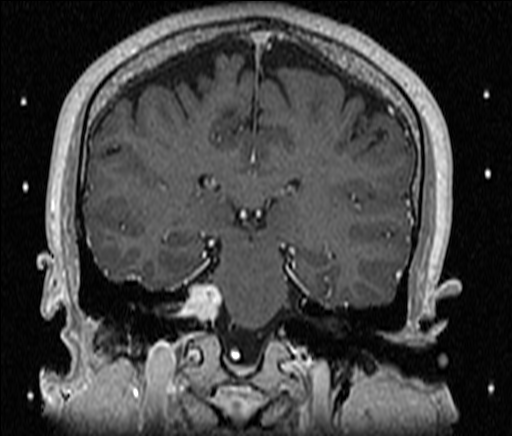
33-year-old man. Coronal views rebuilt from the axial 3D planning MRI (1.5 T), patient's right on the left.
Contrast-enhanced T1-weighted 3D gradient-echo, coronal plane 1 of 3, front to back.
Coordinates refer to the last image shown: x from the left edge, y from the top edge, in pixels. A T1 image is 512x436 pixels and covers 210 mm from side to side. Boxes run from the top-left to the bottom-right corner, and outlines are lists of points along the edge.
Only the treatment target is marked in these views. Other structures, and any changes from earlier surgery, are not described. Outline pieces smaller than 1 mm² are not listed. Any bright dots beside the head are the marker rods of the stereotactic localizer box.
On the patient's right side there is a vestibular schwannoma (acoustic neuroma): box x1=176, y1=284, x2=222, y2=320. Transverse 19 mm, craniocaudal 15 mm in this plane. Enhancement is strong and mostly uniform.
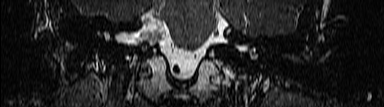
The same plane, T2-weighted 3D turbo spin-echo.
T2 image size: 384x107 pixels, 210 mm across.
Schwannoma, box x1=133, y1=19, x2=167, y2=46. Transverse 19 mm, craniocaudal 15 mm in this plane.
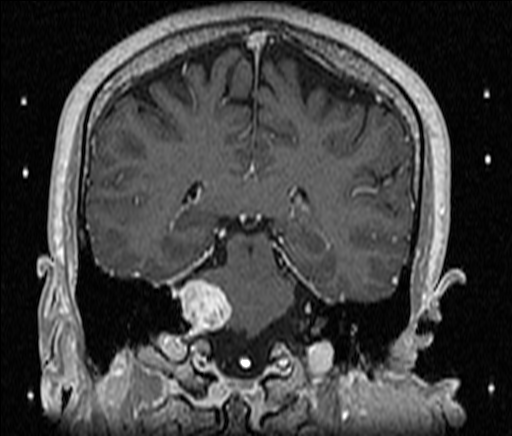
Contrast-enhanced T1-weighted 3D gradient-echo, coronal plane 2 of 3, front to back.
Schwannoma, box x1=180, y1=280, x2=232, y2=331. Transverse 21 mm, craniocaudal 21 mm in this plane. It enhances and is brighter than brain.
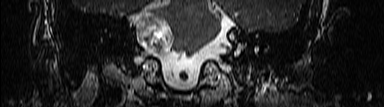
The same plane, T2-weighted 3D turbo spin-echo.
Schwannoma, box x1=135, y1=16, x2=174, y2=54. Transverse 21 mm, craniocaudal 21 mm in this plane.
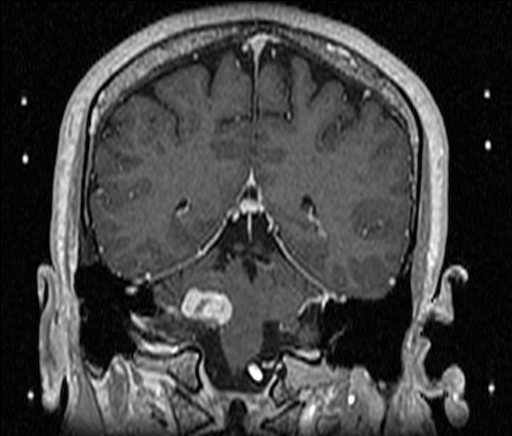
Contrast-enhanced T1-weighted 3D gradient-echo, coronal plane 3 of 3, front to back.
Schwannoma, box x1=181, y1=288, x2=232, y2=326. Transverse 21 mm, craniocaudal 16 mm in this plane. Enhancement is heterogeneous, with some poorly enhancing parts.
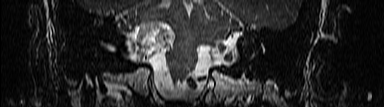
The same plane, T2-weighted 3D turbo spin-echo.
Schwannoma, box x1=136, y1=21, x2=174, y2=50. Transverse 21 mm, craniocaudal 16 mm in this plane.
Overall extent on T1: 25 mm transverse, 23 mm anteroposterior, 22 mm craniocaudal. Volume 4.8 cm³.